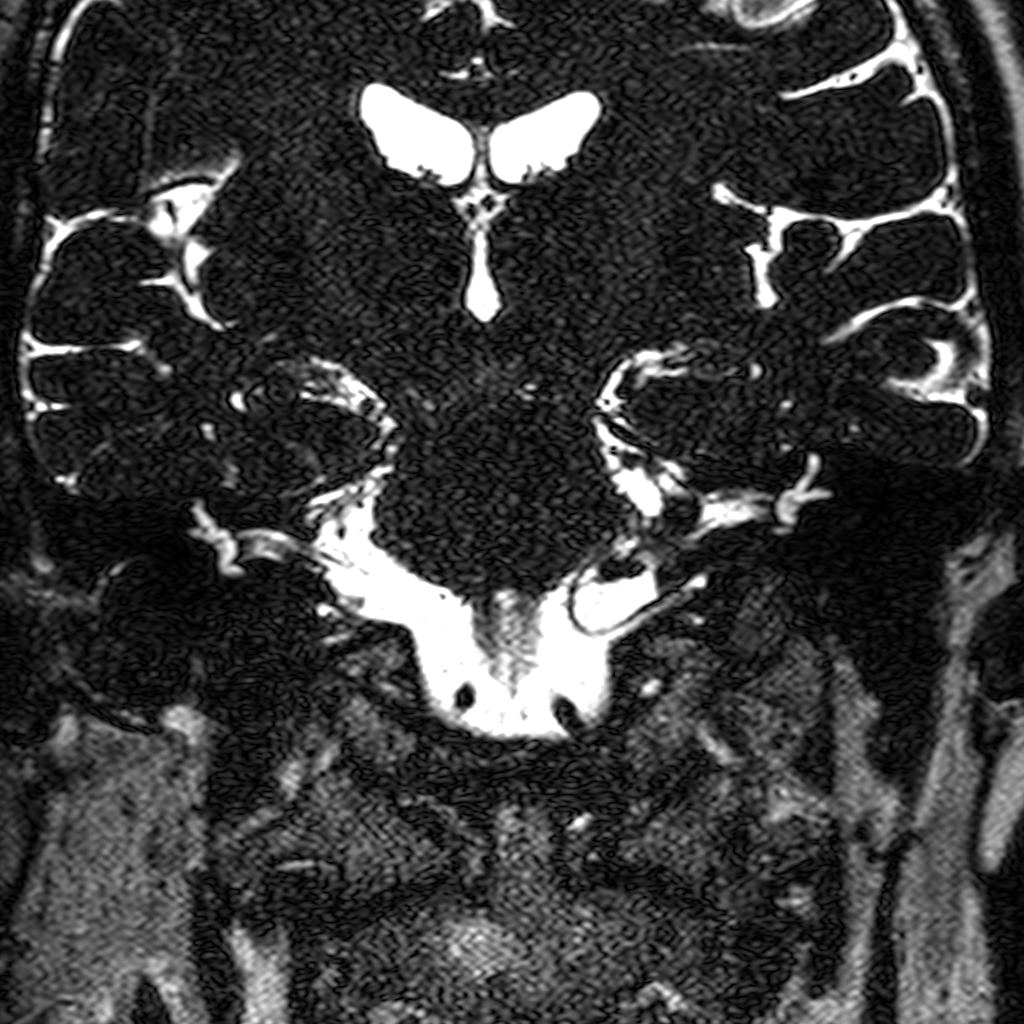
Coronal 1.5 T MRI through the temporal bones and posterior fossa of a man; standard radiological display.
High-resolution T2-weighted (DRIVE), slice 37 of 70 (counted from the front, 0.6 mm apart).
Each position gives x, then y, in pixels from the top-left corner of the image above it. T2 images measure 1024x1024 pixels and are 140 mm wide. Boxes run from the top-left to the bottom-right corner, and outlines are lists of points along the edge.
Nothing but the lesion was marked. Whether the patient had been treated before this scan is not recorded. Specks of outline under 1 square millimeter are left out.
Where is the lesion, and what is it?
On the patient's left side there is a vestibular schwannoma: outline (701 491), (688 489), (677 494), (654 524), (627 518), (627 533), (637 539), (637 546), (625 554), (606 547), (595 559), (599 582), (614 584), (644 573), (653 577), (671 574), (684 559), (681 544), (703 526). Longest in-plane diameter 19 mm, perpendicular width 9.7 mm.
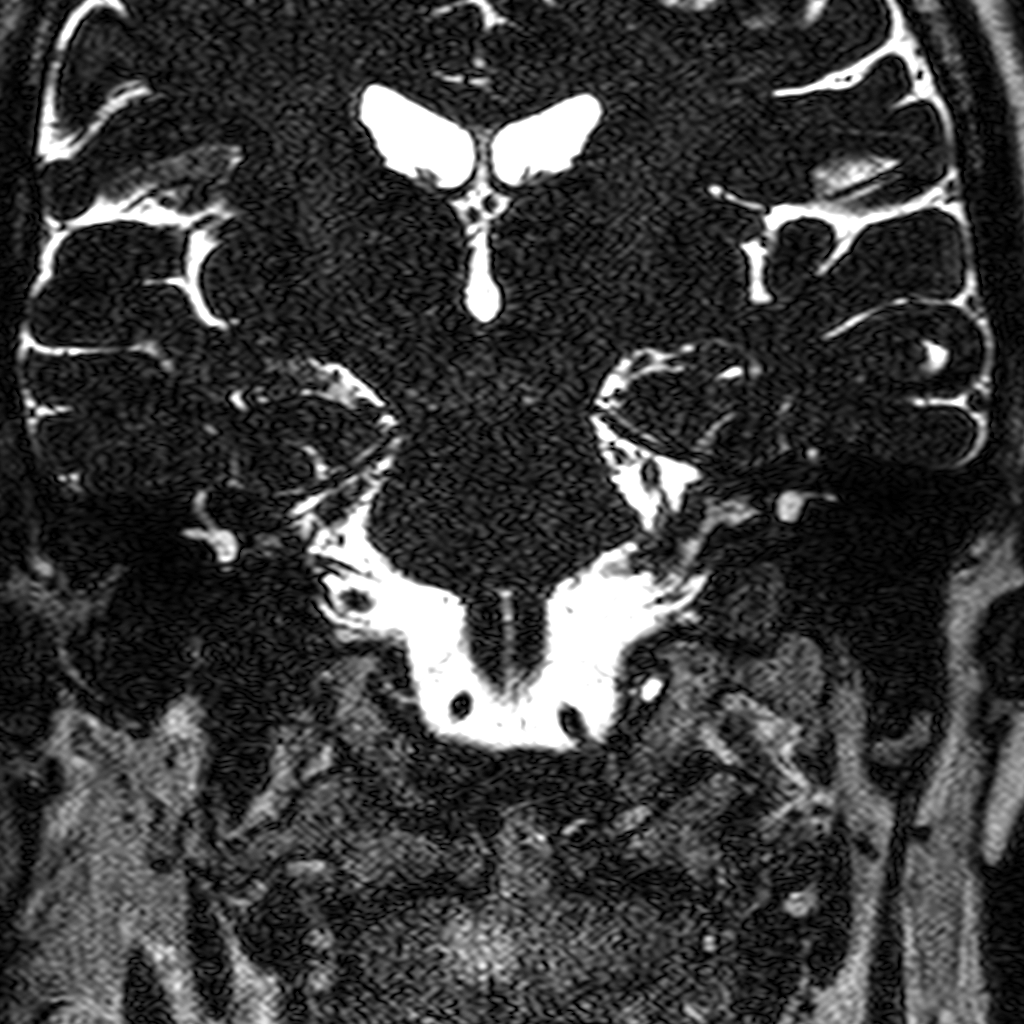
Slice 39 of 70, 1.2 mm further back.
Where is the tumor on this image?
Tumor: 2 parts, outline (703 486), (689 488), (676 510), (660 506), (654 533), (628 555), (622 572), (645 575), (647 587), (657 587), (661 578), (677 576), (686 568), (693 554), (690 544), (700 537), (709 496); box {"x1": 629, "y1": 523, "x2": 638, "y2": 530}. It is darker than the cerebrospinal fluid.
Largest coronal size 19 x 9.7 mm, anteroposterior extent 20 mm, volume 0.77 cm³ (from the outlines on all slices).